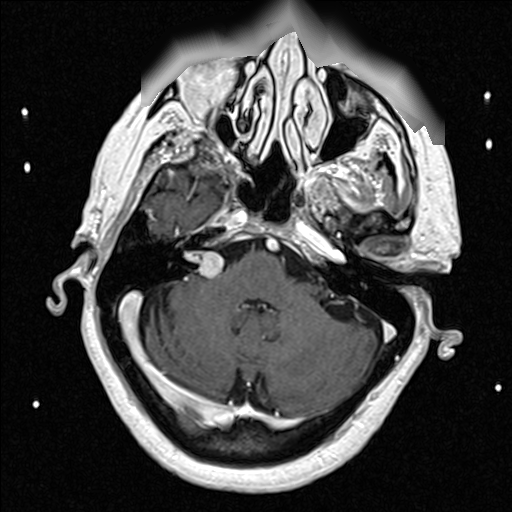
MRI through the posterior fossa, axial plane, 1.5 T. 75-year-old woman; planning study for stereotactic radiosurgery. Anterior is up and the patient's left is on the viewer's right.
Slice 33 of 120, contrast-enhanced T1-weighted 3D gradient-echo (1.5 mm spacing, numbered from below).
FINDINGS:
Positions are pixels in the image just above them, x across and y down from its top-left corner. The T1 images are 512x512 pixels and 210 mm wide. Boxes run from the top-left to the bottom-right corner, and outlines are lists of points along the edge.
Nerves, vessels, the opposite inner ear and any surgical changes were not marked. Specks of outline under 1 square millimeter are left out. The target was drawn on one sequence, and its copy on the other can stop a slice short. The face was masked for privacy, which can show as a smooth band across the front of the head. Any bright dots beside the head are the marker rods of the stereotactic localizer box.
Right vestibular schwannoma (acoustic neuroma): outline (224 265), (219 274), (213 279), (209 278), (200 274), (199 268), (200 264), (187 260), (184 257), (185 252), (209 251), (215 252), (220 255), (224 260). It measures 17 x 11 mm on this slice (longest diameter and the width at right angles to it). The lesion enhances.
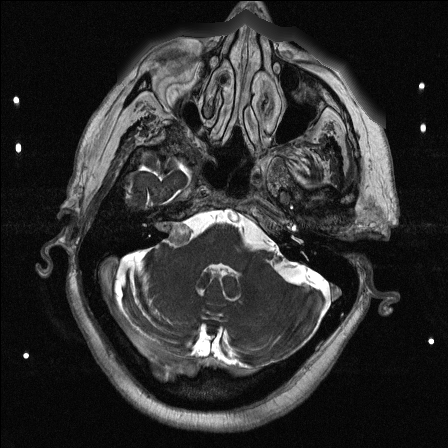
The matching thin-slice T2-weighted CISS slice (17 of 80).
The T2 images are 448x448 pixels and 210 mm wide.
Schwannoma, outline (189 238), (186 242), (182 246), (177 246), (170 242), (169 233), (158 229), (156 226), (156 223), (177 222), (184 223), (191 230). It measures 17 x 11 mm on this slice (longest diameter and the width at right angles to it). Its signal is lower than that of CSF on this sequence.
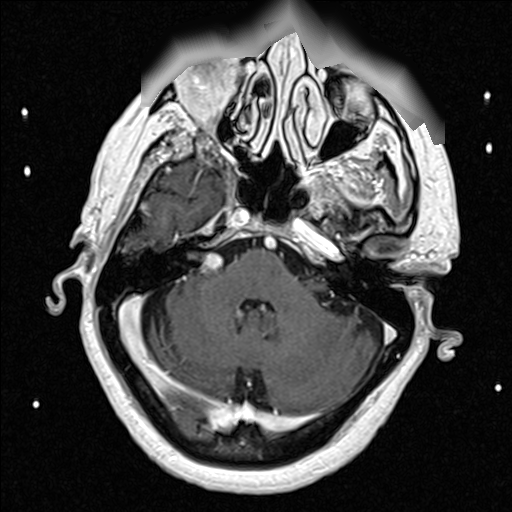
Contrast-enhanced T1-weighted 3D gradient-echo, one slice higher (34/120).
Schwannoma, outline (222 259), (222 266), (217 269), (213 270), (207 268), (203 263), (206 255), (210 253), (218 255). It measures 7.9 x 7.2 mm on this slice (longest diameter and the width at right angles to it). The lesion enhances fairly homogeneously.
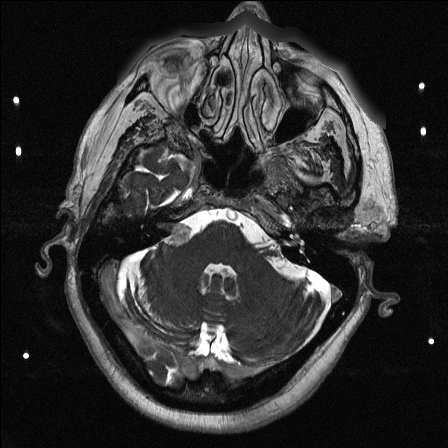
The matching thin-slice T2-weighted CISS slice (18 of 80).
Schwannoma, outline (189 236), (184 239), (181 240), (175 237), (172 232), (173 226), (174 225), (173 225), (174 223), (178 223), (186 225), (190 230). It measures 9.1 x 7.7 mm on this slice (longest diameter and the width at right angles to it). Its signal is lower than that of CSF on this sequence.
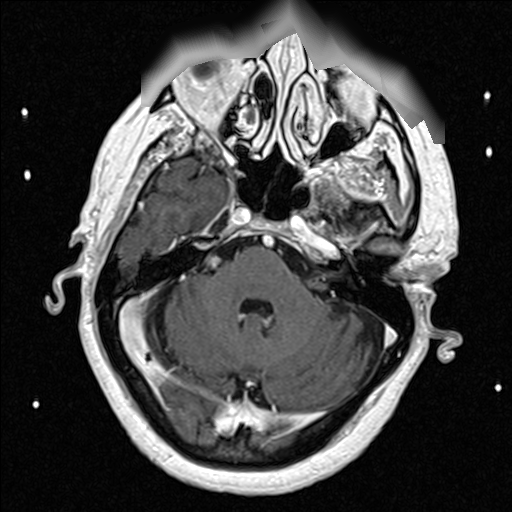
Contrast-enhanced T1-weighted 3D gradient-echo, one slice higher (35/120).
Schwannoma, box {"x1": 209, "y1": 256, "x2": 220, "y2": 266}. It measures 4.7 x 3.5 mm on this slice (longest diameter and the width at right angles to it). It is bright after contrast. The tumor's outline ends on this slice.
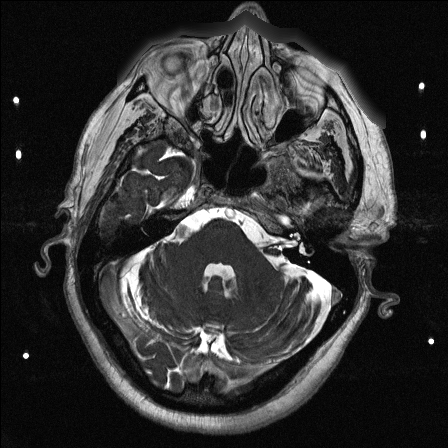
The matching thin-slice T2-weighted CISS slice (19 of 80).
Schwannoma, box {"x1": 177, "y1": 226, "x2": 188, "y2": 235}. It measures 5.3 x 4.2 mm on this slice (longest diameter and the width at right angles to it).
Summary:
These levels pass through the upper part of the tumor, which is 9 mm tall in all.